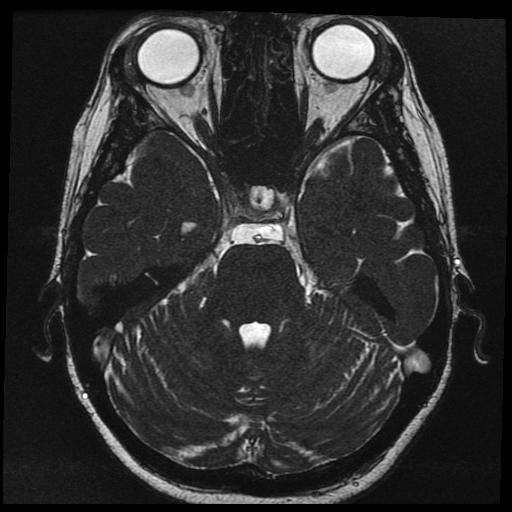
Axial MRI of the internal auditory canals at 1.5 T in a woman, from routine clinical care. The patient's right is on the left of the image.
Heavily T2-weighted 3D FIESTA, slice 48 of 72 (counted upward, 0.5 mm apart).
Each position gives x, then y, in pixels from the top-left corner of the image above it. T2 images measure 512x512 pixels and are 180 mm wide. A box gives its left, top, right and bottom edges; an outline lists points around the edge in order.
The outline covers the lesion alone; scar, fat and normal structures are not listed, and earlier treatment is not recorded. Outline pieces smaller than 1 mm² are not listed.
There is a right-sided vestibular schwannoma (acoustic neuroma), outline (212,268), (206,268), (199,275), (197,275), (193,281), (193,284), (186,291), (185,303), (188,308), (196,309), (200,301), (204,297), (209,296), (211,293), (214,292). It measures 16 x 8.6 mm on this slice (longest diameter and the width at right angles to it). Its signal is lower than that of CSF on this sequence.
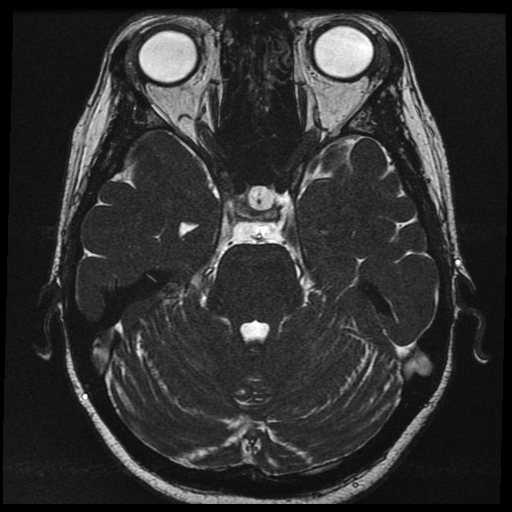
Slice 50 of 72.
Tumor: outline (206,279), (202,279), (199,282), (199,286), (198,287), (193,286), (189,290), (190,297), (192,299), (200,299), (202,297), (202,293), (204,291), (207,291), (210,288), (210,284), (208,283), (208,281). It measures 8.5 x 5.6 mm on this slice (longest diameter and the width at right angles to it).
These levels pass through the upper part of a right vestibular schwannoma (acoustic neuroma) that spans 13 mm from bottom to top.